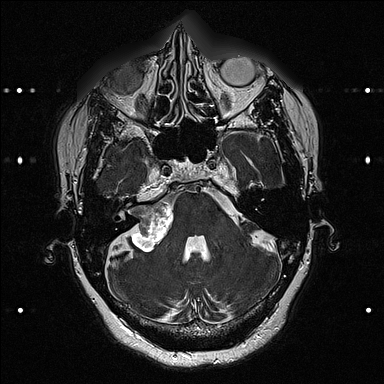
MRI through the posterior fossa, axial plane, 1.5 T. 68-year-old female patient; planning study for stereotactic radiosurgery. Anterior is up and the patient's left is on the viewer's right.
Thin-slice T2-weighted TSE image, slice 20/40 from the bottom; slice spacing 1.5 mm.
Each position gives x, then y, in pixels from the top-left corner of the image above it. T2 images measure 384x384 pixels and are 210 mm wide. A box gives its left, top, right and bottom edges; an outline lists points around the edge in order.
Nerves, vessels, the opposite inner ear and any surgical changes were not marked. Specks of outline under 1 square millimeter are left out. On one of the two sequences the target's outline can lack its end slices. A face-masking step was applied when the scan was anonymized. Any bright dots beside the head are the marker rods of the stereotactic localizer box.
Right vestibular schwannoma: outline [169, 205], [174, 215], [167, 233], [155, 249], [149, 253], [144, 252], [132, 241], [134, 235], [140, 232], [138, 225], [140, 221], [130, 214], [130, 210], [140, 205], [152, 205], [159, 201]. Longest in-plane diameter 29 mm, perpendicular width 25 mm.
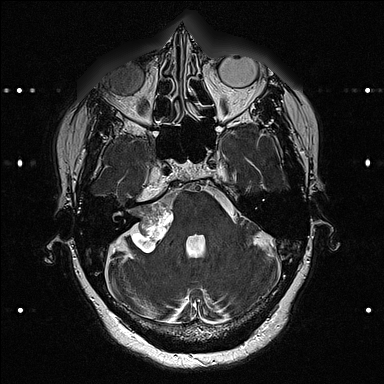
Next slice up, thin-slice T2-weighted TSE (21 of 40).
The tumor on this image: outline [163, 202], [171, 209], [174, 220], [166, 234], [155, 249], [148, 254], [144, 253], [132, 240], [134, 235], [140, 232], [140, 218], [132, 214], [130, 210], [137, 206], [158, 201]. Longest in-plane diameter 30 mm, perpendicular width 24 mm.
These levels pass through the middle part of a right vestibular schwannoma that spans 20 mm from bottom to top.